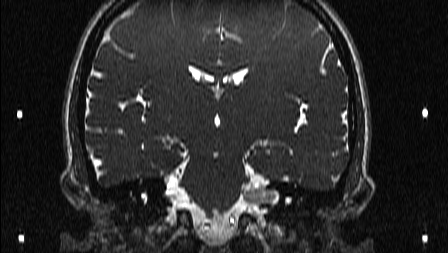
Coronal reformats of a 1.5 T MRI of the head in a 33-year-old female patient, acquired in the axial plane for Gamma Knife radiosurgery planning. The head is up and the patient's right is on the left of the image.
Coronal view, high-resolution T2-weighted (CISS).
FINDINGS:
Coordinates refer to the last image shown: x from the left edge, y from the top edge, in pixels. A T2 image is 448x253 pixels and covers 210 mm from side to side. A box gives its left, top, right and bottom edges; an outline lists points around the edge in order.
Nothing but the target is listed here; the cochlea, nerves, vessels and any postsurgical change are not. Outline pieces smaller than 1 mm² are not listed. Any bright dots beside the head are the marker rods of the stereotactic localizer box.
Left acoustic neuroma (vestibular schwannoma): box (x1=241 y1=175 x2=278 y2=206). Transverse 17 mm, craniocaudal 15 mm in this plane.
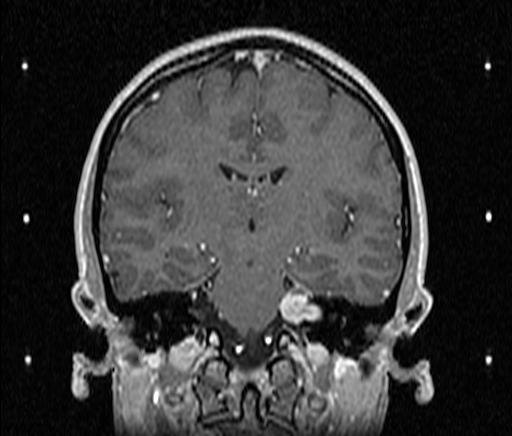
The same plane, post-gadolinium T1-weighted.
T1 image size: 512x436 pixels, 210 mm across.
Tumor: box (x1=279 y1=288 x2=321 y2=324). Transverse 17 mm, craniocaudal 15 mm in this plane. The lesion enhances.
Impression:
Overall extent on T1: 18 mm transverse, 13 mm anteroposterior, 15 mm craniocaudal. Volume 1.4 cm³.